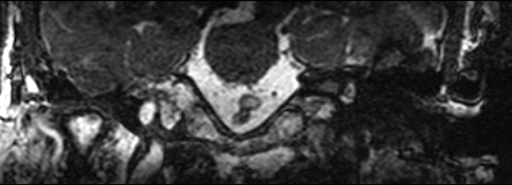
Coronal 1.5 T MRI through the temporal bones and posterior fossa of a woman; standard radiological display. The plane is angled, so extents across slices are measured along the stack. The slices were reformatted from a 3D acquisition.
Slice 12 of 38, thin-slice T2-weighted (0.8 mm spacing, numbered from anterior to posterior).
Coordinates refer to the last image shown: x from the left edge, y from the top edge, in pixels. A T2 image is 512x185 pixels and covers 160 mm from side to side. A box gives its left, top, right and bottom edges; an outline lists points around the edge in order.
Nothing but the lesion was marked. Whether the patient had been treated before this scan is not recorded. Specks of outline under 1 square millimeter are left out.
Acoustic neuroma (vestibular schwannoma) on the left, box {"left": 314, "top": 79, "right": 341, "bottom": 92}. On this slice it is 8.7 mm along its longest axis and 4.4 mm across.
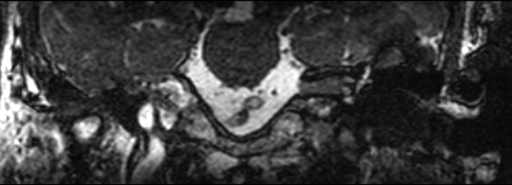
Slice 13 of 38, 0.8 mm further back.
Schwannoma, outline [347,81], [342,81], [340,79], [326,78], [323,79], [323,81], [321,82], [305,82], [302,85], [297,85], [297,87], [299,87], [300,92], [303,93], [339,93], [340,91], [342,91], [344,87], [347,87]. On this slice it is 16 mm along its longest axis and 5.1 mm across. Compared with the bright fluid it appears gray.
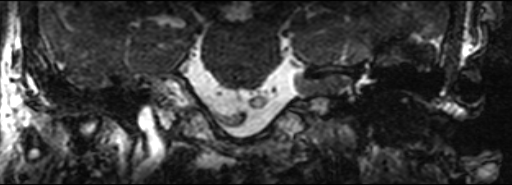
Slice 14 of 38, 0.8 mm further back.
Schwannoma, outline [350,82], [341,79], [339,77], [339,74], [319,76], [316,79], [307,76], [296,76], [294,79], [294,87], [296,87], [297,91], [303,95], [319,96], [326,94], [343,93], [344,88], [350,86]. On this slice it is 18 mm along its longest axis and 8 mm across.
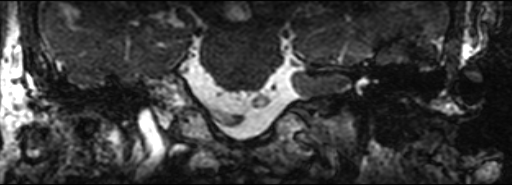
Slice 15 of 38, 0.8 mm further back.
Schwannoma, outline [291,75], [291,82], [295,92], [300,93], [305,99], [327,94], [343,93], [344,89], [350,86], [350,81], [341,79], [339,74], [317,73], [317,75], [313,76], [306,71], [297,71]. On this slice it is 19 mm along its longest axis and 9.6 mm across. Compared with the bright fluid it appears gray.
These levels pass through the front part of a left acoustic neuroma (vestibular schwannoma) that spans 16 mm from front to back.